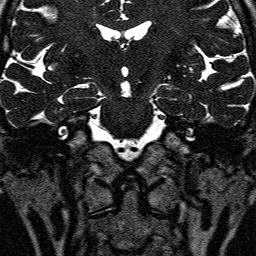
Coronal MRI of the internal auditory canals at 1 T in a woman, from routine clinical care. The patient's right is on the left of the image.
Thin-slice T2-weighted, slice 10 of 30 (counted from the front, 0.7 mm apart).
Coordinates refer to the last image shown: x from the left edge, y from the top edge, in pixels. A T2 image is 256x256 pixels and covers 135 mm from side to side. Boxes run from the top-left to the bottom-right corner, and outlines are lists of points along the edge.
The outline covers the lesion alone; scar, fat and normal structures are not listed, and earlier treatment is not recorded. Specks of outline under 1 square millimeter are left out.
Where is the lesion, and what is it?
Vestibular schwannoma (acoustic neuroma) on the left, box [173, 128, 180, 132]. Longest in-plane diameter 6.9 mm, perpendicular width 2.5 mm. This slice clips the front edge of the tumor.
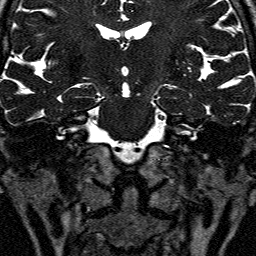
Slice 12 of 30, 1.4 mm further back.
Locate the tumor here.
Tumor: outline (165, 126), (166, 130), (173, 130), (174, 132), (181, 132), (183, 130), (186, 130), (186, 127), (184, 127), (184, 126). Longest in-plane diameter 11 mm, perpendicular width 4 mm. Its signal is lower than that of CSF on this sequence.
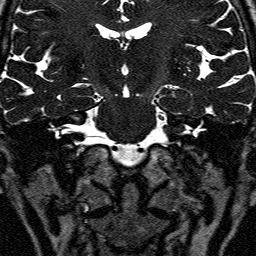
Slice 14 of 30, 1.4 mm further back.
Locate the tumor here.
Tumor: outline (163, 126), (163, 129), (166, 133), (175, 133), (175, 132), (180, 132), (180, 131), (185, 130), (184, 126), (169, 126), (166, 124), (164, 124), (164, 126). Longest in-plane diameter 12 mm, perpendicular width 5.2 mm. Compared with the bright fluid it appears gray.
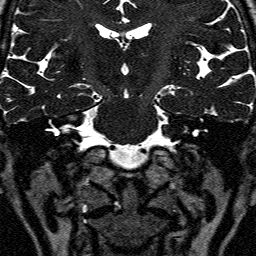
Slice 16 of 30, 1.4 mm further back.
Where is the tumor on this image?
Tumor: outline (162, 125), (162, 134), (166, 136), (166, 139), (170, 139), (170, 137), (172, 136), (173, 133), (177, 133), (179, 130), (182, 130), (182, 126), (170, 126), (169, 124), (163, 124). Longest in-plane diameter 11 mm, perpendicular width 8.6 mm. Its signal is lower than that of CSF on this sequence.
These levels pass through the front part of the tumor, which measures 13 mm from front to back in all.